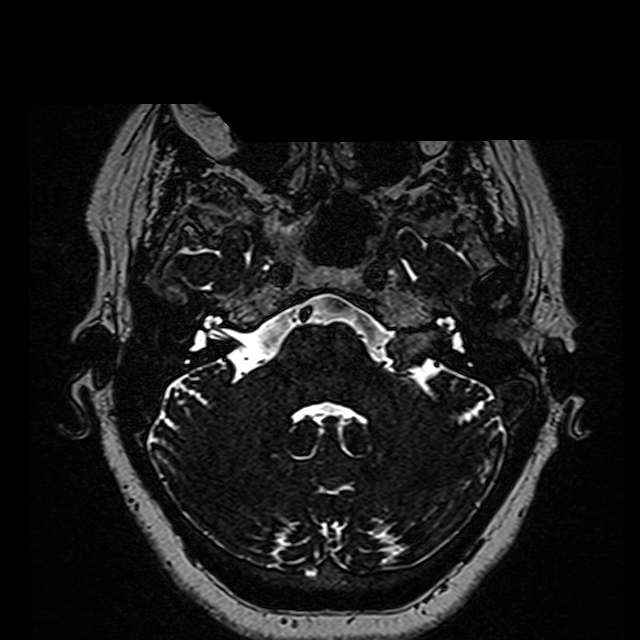
Axial 1.5 T MRI through the temporal bones and posterior fossa of a woman; standard radiological display.
Slice 27 of 60, heavily T2-weighted (0.7 mm spacing, numbered from below).
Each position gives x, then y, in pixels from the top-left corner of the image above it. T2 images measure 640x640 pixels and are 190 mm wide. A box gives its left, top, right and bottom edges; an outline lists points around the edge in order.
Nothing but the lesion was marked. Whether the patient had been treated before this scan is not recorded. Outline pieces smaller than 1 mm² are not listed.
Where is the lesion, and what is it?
There is a left-sided vestibular schwannoma (acoustic neuroma), outline (x=446, y=330), (x=440, y=327), (x=412, y=335), (x=398, y=333), (x=389, y=340), (x=386, y=335), (x=375, y=330), (x=373, y=340), (x=387, y=341), (x=387, y=356), (x=393, y=360), (x=394, y=370), (x=401, y=372), (x=409, y=367), (x=421, y=367), (x=432, y=345), (x=446, y=337). It measures 22 x 13 mm on this slice (longest diameter and the width at right angles to it). Its signal is lower than that of CSF on this sequence.
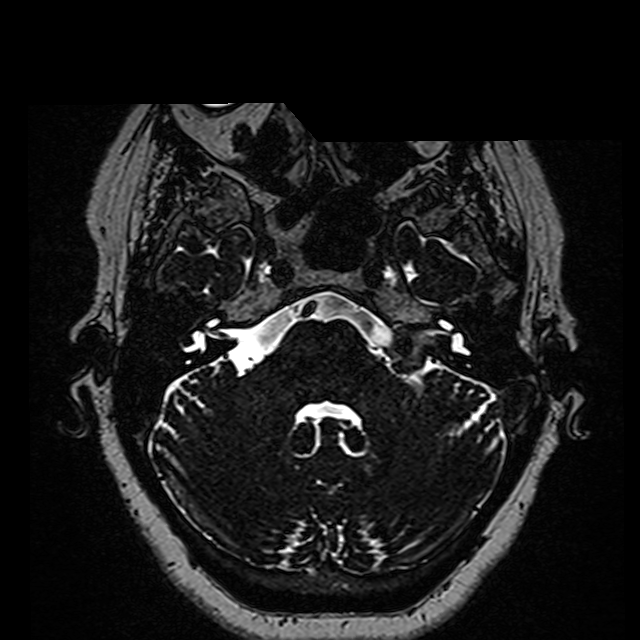
Slice 29 of 60.
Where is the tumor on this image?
Tumor: outline (x=372, y=320), (x=369, y=327), (x=369, y=340), (x=383, y=348), (x=390, y=358), (x=392, y=368), (x=398, y=374), (x=413, y=373), (x=423, y=367), (x=426, y=353), (x=434, y=345), (x=434, y=339), (x=425, y=331), (x=409, y=331), (x=405, y=328), (x=393, y=330), (x=382, y=322). It measures 20 x 15 mm on this slice (longest diameter and the width at right angles to it). It is darker than the cerebrospinal fluid.
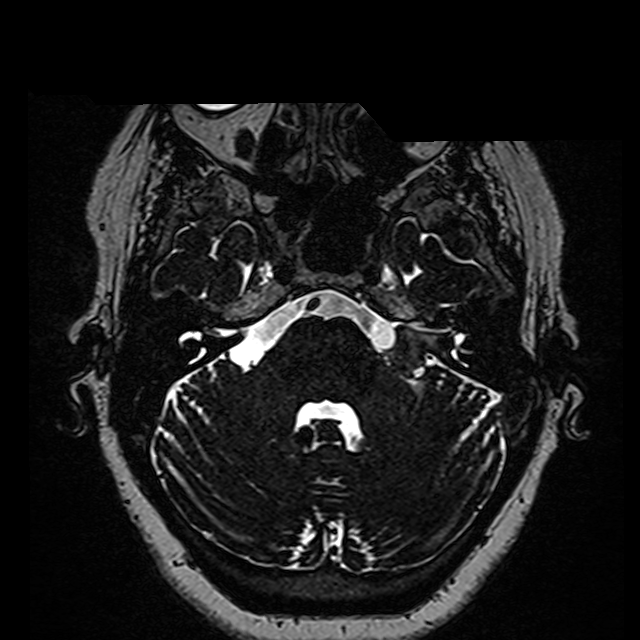
Slice 31 of 60.
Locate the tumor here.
Tumor: outline (x=374, y=321), (x=371, y=325), (x=371, y=338), (x=380, y=347), (x=390, y=364), (x=404, y=378), (x=422, y=378), (x=425, y=374), (x=425, y=356), (x=436, y=345), (x=437, y=335), (x=420, y=332), (x=410, y=326), (x=398, y=325), (x=393, y=327), (x=382, y=321). It measures 22 x 16 mm on this slice (longest diameter and the width at right angles to it).
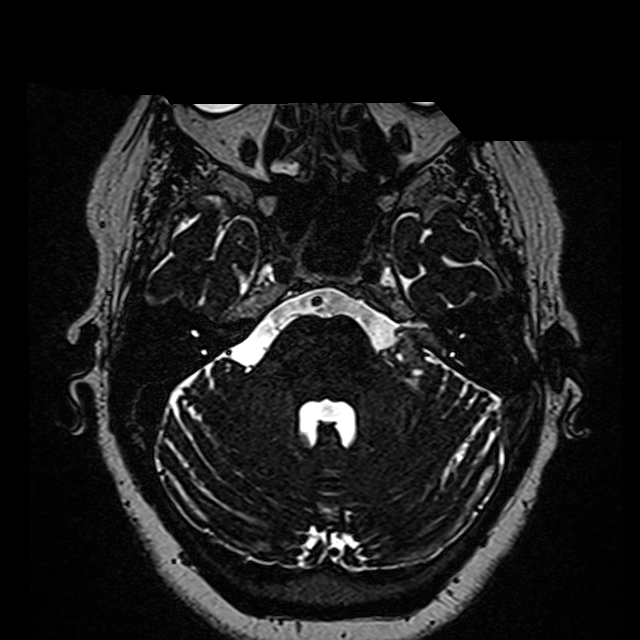
Slice 33 of 60.
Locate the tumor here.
Tumor: outline (x=372, y=317), (x=370, y=327), (x=374, y=341), (x=384, y=350), (x=383, y=359), (x=387, y=368), (x=399, y=377), (x=407, y=379), (x=421, y=377), (x=424, y=372), (x=423, y=351), (x=425, y=349), (x=441, y=351), (x=444, y=347), (x=440, y=336), (x=433, y=330), (x=414, y=326), (x=396, y=327), (x=387, y=318). It measures 23 x 16 mm on this slice (longest diameter and the width at right angles to it).
These levels pass through the middle part of a left vestibular schwannoma (acoustic neuroma) that spans 15 mm from bottom to top.